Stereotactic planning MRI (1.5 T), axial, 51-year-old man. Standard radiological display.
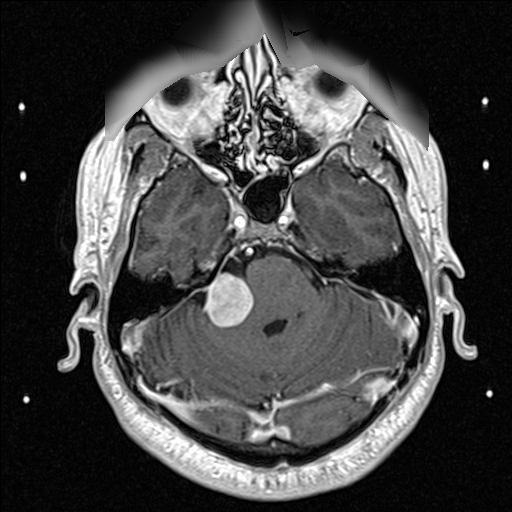
Contrast-enhanced T1-weighted, slice 40 of 120 (counted upward, 1.5 mm apart).
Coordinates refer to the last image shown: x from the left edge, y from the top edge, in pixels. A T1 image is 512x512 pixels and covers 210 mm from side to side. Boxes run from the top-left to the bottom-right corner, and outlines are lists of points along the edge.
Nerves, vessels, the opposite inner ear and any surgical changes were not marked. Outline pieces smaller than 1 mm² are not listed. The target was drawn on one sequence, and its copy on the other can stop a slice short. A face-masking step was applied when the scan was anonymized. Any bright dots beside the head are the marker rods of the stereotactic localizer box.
Acoustic neuroma (vestibular schwannoma) on the right, box {"x1": 207, "y1": 274, "x2": 253, "y2": 327}. It measures 22 x 19 mm on this slice (longest diameter and the width at right angles to it). The lesion enhances fairly homogeneously.
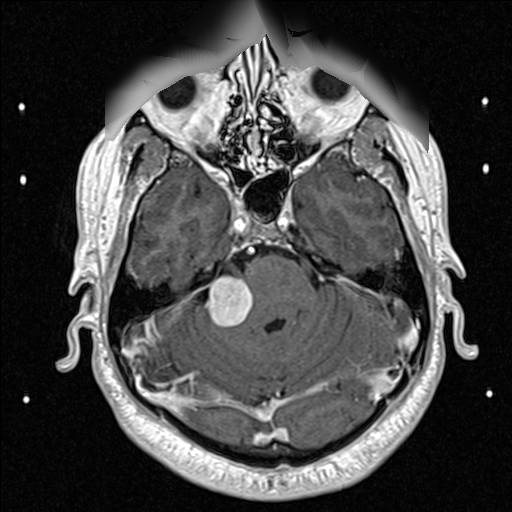
Contrast-enhanced T1-weighted, one slice higher (41/120).
Tumor: box {"x1": 209, "y1": 277, "x2": 252, "y2": 326}. It measures 21 x 18 mm on this slice (longest diameter and the width at right angles to it).
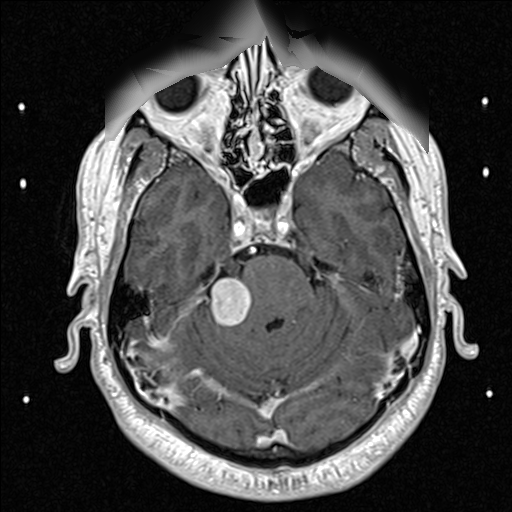
Contrast-enhanced T1-weighted, one slice higher (42/120).
Tumor: box {"x1": 212, "y1": 279, "x2": 251, "y2": 326}. It measures 20 x 16 mm on this slice (longest diameter and the width at right angles to it). It enhances strongly and fairly evenly.
These levels pass through the upper part of a right acoustic neuroma (vestibular schwannoma) that spans 24 mm from bottom to top.